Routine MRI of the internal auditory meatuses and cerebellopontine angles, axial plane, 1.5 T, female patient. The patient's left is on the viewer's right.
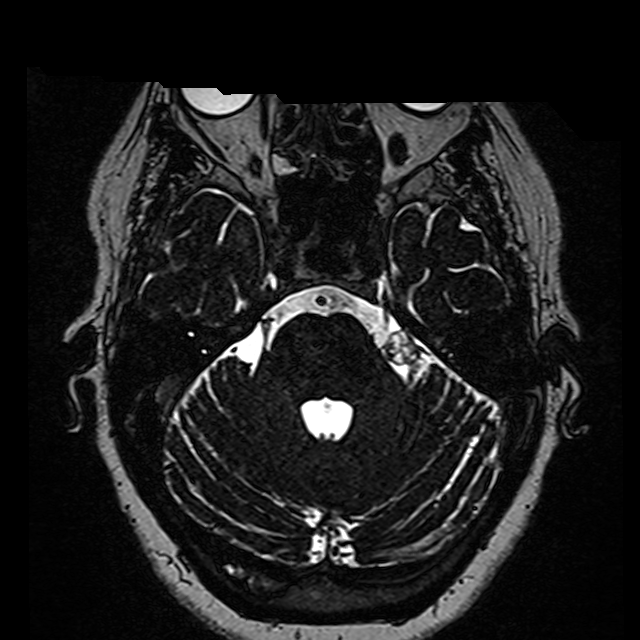
High-resolution T2-weighted (SPACE) image, slice 36/60 from the bottom; slice spacing 0.7 mm.
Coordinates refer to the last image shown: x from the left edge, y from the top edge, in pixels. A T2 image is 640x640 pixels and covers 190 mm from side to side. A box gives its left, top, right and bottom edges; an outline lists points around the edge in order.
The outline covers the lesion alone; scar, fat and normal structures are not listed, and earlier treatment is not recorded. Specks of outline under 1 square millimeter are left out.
Vestibular schwannoma on the left, box left=374, top=329, right=421, bottom=365. It measures 16 x 10 mm on this slice (longest diameter and the width at right angles to it).
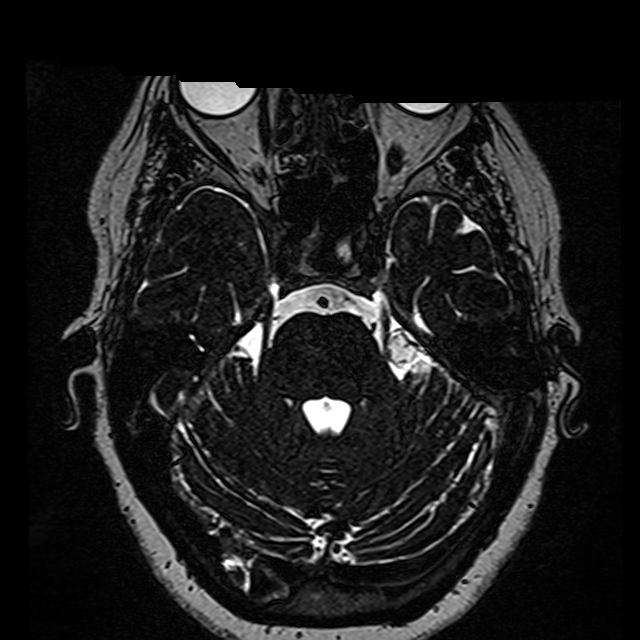
Slice 38 of 60.
Schwannoma, box left=386, top=329, right=419, bottom=368. It measures 12 x 9.8 mm on this slice (longest diameter and the width at right angles to it).
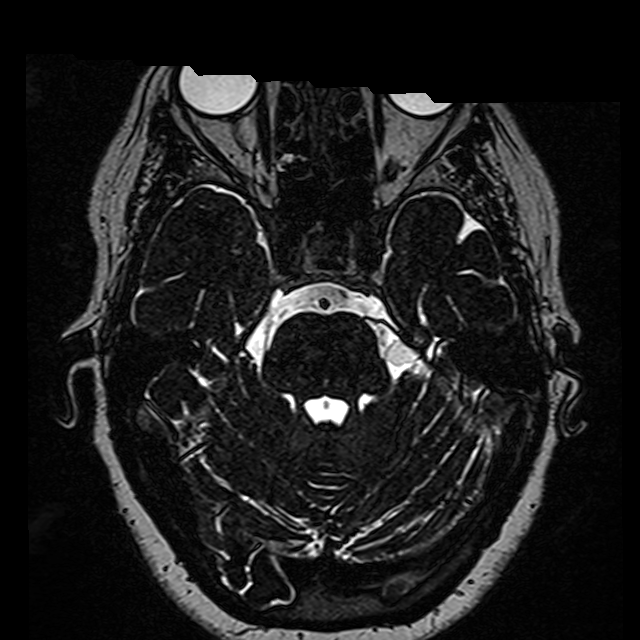
Slice 40 of 60.
Schwannoma, box left=386, top=344, right=413, bottom=368. It measures 9 x 7.7 mm on this slice (longest diameter and the width at right angles to it). Its signal is lower than that of CSF on this sequence.
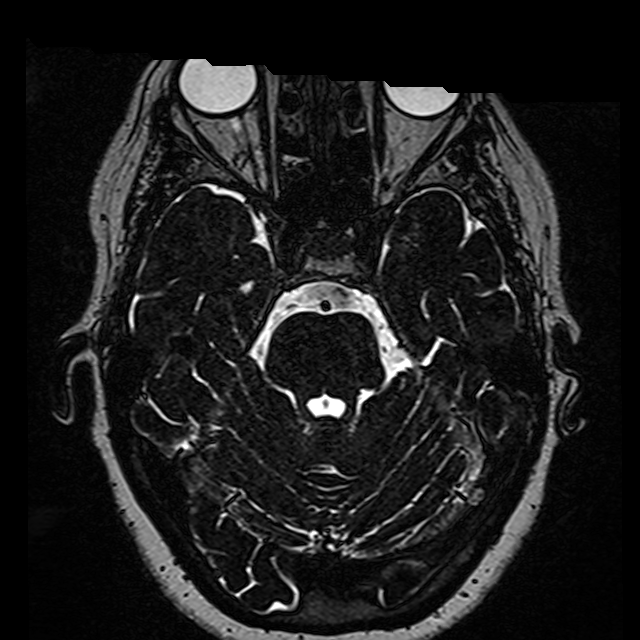
Slice 42 of 60.
Schwannoma, box left=391, top=349, right=408, bottom=362. It measures 5.4 x 4.1 mm on this slice (longest diameter and the width at right angles to it). The tumor's outline ends on this slice.
These levels pass through the upper part of a left vestibular schwannoma that spans 15 mm from bottom to top.